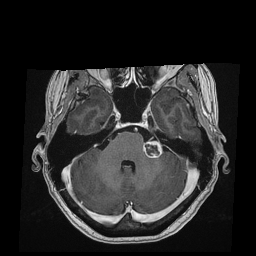
Routine clinical MRI of the inner ear region (axial, 1.5 T), female patient; right side of the patient on the left.
Slice 39 of 116, contrast-enhanced T1-weighted (1.5 mm spacing, numbered from below).
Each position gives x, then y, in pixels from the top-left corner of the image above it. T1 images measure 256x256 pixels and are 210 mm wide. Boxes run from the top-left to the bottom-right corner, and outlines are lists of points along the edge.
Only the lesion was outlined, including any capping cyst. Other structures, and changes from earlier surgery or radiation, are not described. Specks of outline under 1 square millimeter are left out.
Left vestibular schwannoma: box {"x1": 143, "y1": 141, "x2": 163, "y2": 159}. Longest in-plane diameter 18 mm, perpendicular width 16 mm. It is largely non-enhancing inside, a cystic-looking pattern.
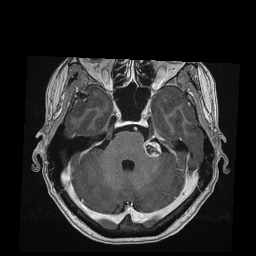
Slice 40 of 116.
Tumor: box {"x1": 143, "y1": 141, "x2": 162, "y2": 158}. Longest in-plane diameter 18 mm, perpendicular width 14 mm.
These levels pass through the upper part of a left vestibular schwannoma that spans 20 mm from bottom to top.